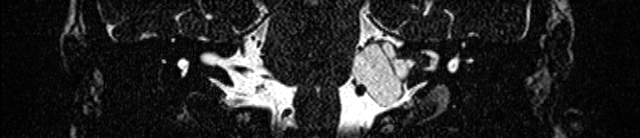
Coronal MRI of the internal auditory canals at 1.5 T in a man, from routine clinical care. The patient's right is on the left of the image. The slices were reformatted from a 3D acquisition.
T2-weighted, slice 44 of 100 (counted from the front, 0.4 mm apart).
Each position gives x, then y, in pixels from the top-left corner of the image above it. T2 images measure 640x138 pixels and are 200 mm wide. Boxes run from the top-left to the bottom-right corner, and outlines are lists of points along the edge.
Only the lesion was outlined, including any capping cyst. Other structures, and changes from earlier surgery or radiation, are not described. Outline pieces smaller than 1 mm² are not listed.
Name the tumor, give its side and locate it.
Left vestibular schwannoma: outline (x=364, y=44), (x=363, y=49), (x=353, y=57), (x=351, y=74), (x=356, y=81), (x=364, y=85), (x=367, y=95), (x=379, y=106), (x=400, y=103), (x=404, y=97), (x=404, y=85), (x=408, y=83), (x=410, y=76), (x=432, y=61), (x=432, y=58), (x=422, y=53), (x=399, y=52), (x=394, y=44), (x=384, y=40). Longest in-plane diameter 26 mm, perpendicular width 21 mm.
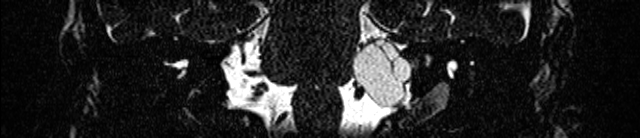
Slice 47 of 100.
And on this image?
The tumor on this image: outline (x=374, y=39), (x=372, y=43), (x=364, y=44), (x=353, y=57), (x=352, y=71), (x=356, y=81), (x=379, y=106), (x=391, y=106), (x=404, y=100), (x=406, y=90), (x=414, y=74), (x=422, y=66), (x=424, y=56), (x=403, y=52), (x=389, y=39). Longest in-plane diameter 23 mm, perpendicular width 22 mm.
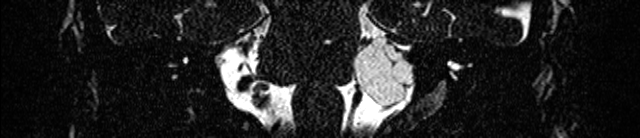
Slice 50 of 100.
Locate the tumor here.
The tumor on this image: outline (x=373, y=39), (x=354, y=57), (x=353, y=71), (x=356, y=74), (x=356, y=81), (x=379, y=106), (x=399, y=103), (x=404, y=100), (x=407, y=89), (x=412, y=88), (x=420, y=55), (x=413, y=55), (x=411, y=51), (x=394, y=45), (x=389, y=39). Longest in-plane diameter 22 mm, perpendicular width 22 mm.
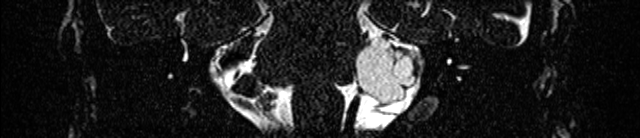
Slice 53 of 100.
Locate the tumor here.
The tumor on this image: outline (x=373, y=39), (x=355, y=57), (x=357, y=82), (x=365, y=93), (x=378, y=102), (x=400, y=102), (x=404, y=100), (x=407, y=89), (x=414, y=87), (x=420, y=69), (x=421, y=54), (x=409, y=47), (x=395, y=46), (x=389, y=39). Longest in-plane diameter 22 mm, perpendicular width 21 mm.
These levels pass through the middle part of the tumor, which measures 29 mm from front to back in all.